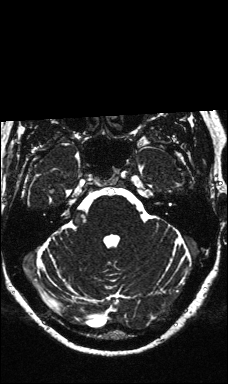
Routine MRI of the internal auditory meatuses and cerebellopontine angles, axial plane, 1.5 T, woman. The patient's left is on the viewer's right.
Heavily T2-weighted 3D CISS, slice 37 of 60 (counted upward, 0.6 mm apart).
FINDINGS:
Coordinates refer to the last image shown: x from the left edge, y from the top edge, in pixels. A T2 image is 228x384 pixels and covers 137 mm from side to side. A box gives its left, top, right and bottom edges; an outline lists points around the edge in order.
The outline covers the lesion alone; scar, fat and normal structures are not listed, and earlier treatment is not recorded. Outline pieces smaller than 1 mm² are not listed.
Vestibular schwannoma on the right, box [74, 209, 88, 227]. On this slice it is 12 mm along its longest axis and 9.7 mm across. Compared with the bright fluid it appears gray.
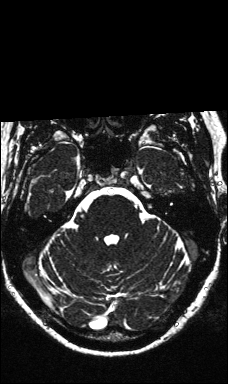
1.2 mm higher: slice 39/60.
The tumor on this image: box [74, 211, 88, 226]. On this slice it is 9.7 mm along its longest axis and 7.9 mm across.
Impression:
These levels pass through the upper part of the tumor, which is 13 mm tall in all.